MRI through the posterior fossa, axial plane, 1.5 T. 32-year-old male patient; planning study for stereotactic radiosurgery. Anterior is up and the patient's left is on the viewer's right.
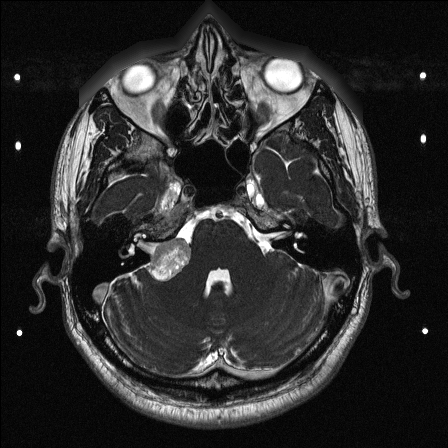
High-resolution T2-weighted (CISS), slice 36 of 80 (counted upward, 1.5 mm apart).
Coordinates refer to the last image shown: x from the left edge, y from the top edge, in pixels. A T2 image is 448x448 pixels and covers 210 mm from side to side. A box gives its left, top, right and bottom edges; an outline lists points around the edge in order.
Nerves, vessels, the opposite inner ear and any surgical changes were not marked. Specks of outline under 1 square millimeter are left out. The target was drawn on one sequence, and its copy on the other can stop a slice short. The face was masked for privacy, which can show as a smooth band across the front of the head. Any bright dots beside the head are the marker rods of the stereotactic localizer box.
Vestibular schwannoma on the right, box (x1=150 y1=240 x2=191 y2=281). It measures 23 x 16 mm on this slice (longest diameter and the width at right angles to it).
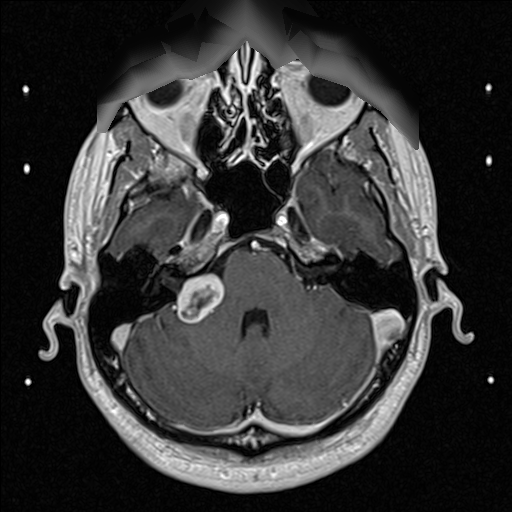
The matching post-gadolinium T1-weighted slice (37 of 120).
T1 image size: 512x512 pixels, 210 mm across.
Tumor: box (x1=177 y1=275 x2=224 y2=323). It measures 23 x 16 mm on this slice (longest diameter and the width at right angles to it). The enhancement is patchy, and part of the lesion stays darker.
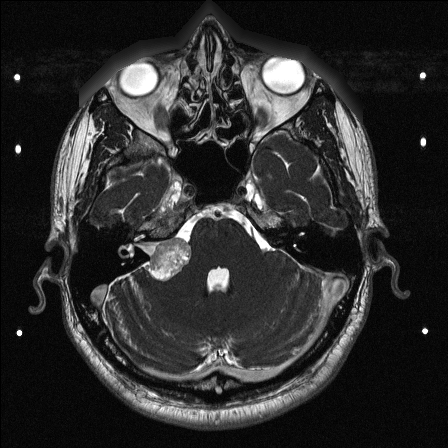
Next slice up, high-resolution T2-weighted (CISS) (37 of 80).
Tumor: box (x1=150 y1=239 x2=192 y2=281). It measures 22 x 16 mm on this slice (longest diameter and the width at right angles to it).
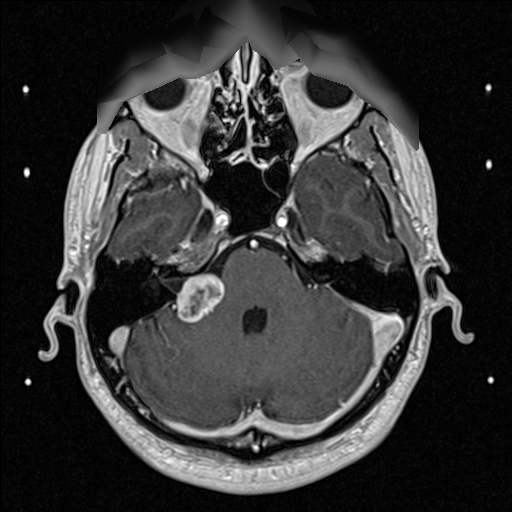
The matching post-gadolinium T1-weighted slice (38 of 120).
Tumor: box (x1=177 y1=275 x2=225 y2=323). It measures 22 x 17 mm on this slice (longest diameter and the width at right angles to it). The enhancement is patchy, and part of the lesion stays darker.
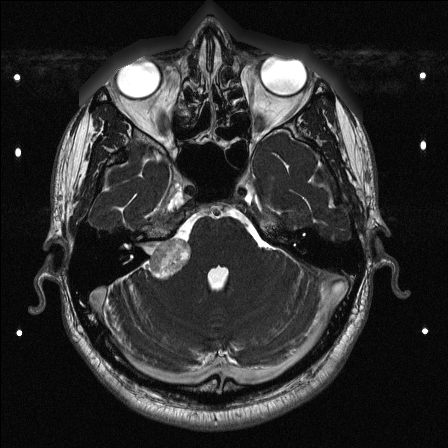
Next slice up, high-resolution T2-weighted (CISS) (38 of 80).
Tumor: box (x1=150 y1=239 x2=191 y2=280). It measures 22 x 15 mm on this slice (longest diameter and the width at right angles to it).
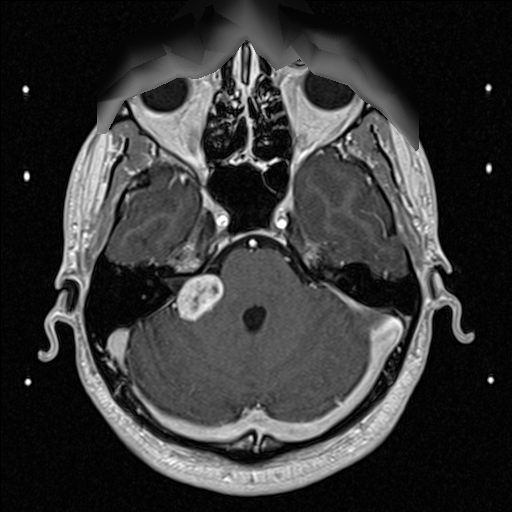
The matching post-gadolinium T1-weighted slice (39 of 120).
Tumor: box (x1=177 y1=274 x2=224 y2=321). It measures 23 x 15 mm on this slice (longest diameter and the width at right angles to it). It enhances and is brighter than brain.
Largest axial size 23 x 16 mm, craniocaudal extent 16 mm, volume 3.1 cm³ (from the T1 outlines on all slices).